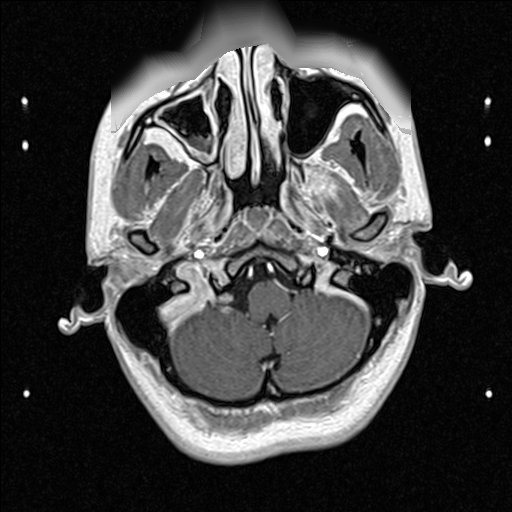
Axial MRI of the head at 1.5 T in a 34-year-old female patient, acquired for Gamma Knife radiosurgery planning. The patient's right is on the left of the image.
Slice 33 of 120, post-gadolinium T1-weighted (1.5 mm spacing, numbered from below).
FINDINGS:
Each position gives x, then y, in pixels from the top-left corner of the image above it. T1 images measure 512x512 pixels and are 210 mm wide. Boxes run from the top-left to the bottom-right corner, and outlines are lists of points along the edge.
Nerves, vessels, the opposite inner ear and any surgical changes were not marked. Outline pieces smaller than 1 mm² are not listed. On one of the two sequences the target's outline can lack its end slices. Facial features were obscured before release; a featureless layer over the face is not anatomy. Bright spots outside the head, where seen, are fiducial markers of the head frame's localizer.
On the patient's right side there is an acoustic neuroma (vestibular schwannoma): box {"left": 219, "top": 294, "right": 232, "bottom": 302}. It measures 5.3 x 3.1 mm on this slice (longest diameter and the width at right angles to it). The lesion enhances. This slice clips the lower edge of the tumor.
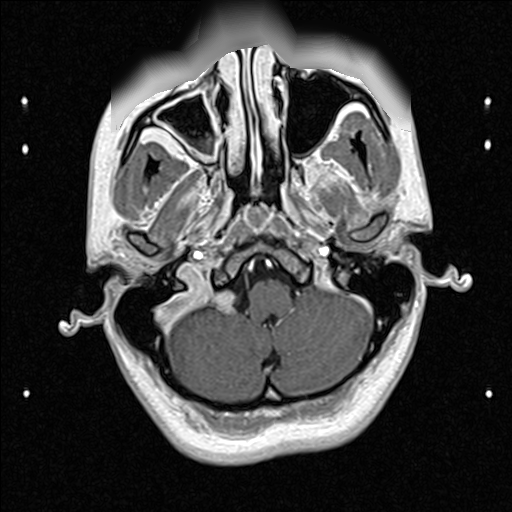
Slice 34 of 120, post-gadolinium T1-weighted.
Schwannoma, outline [213,298], [217,294], [226,291], [231,293], [235,296], [232,304], [234,311], [231,311], [229,313], [225,313], [225,310], [219,310], [217,308], [218,306], [218,304], [212,301]. It measures 10 x 8.5 mm on this slice (longest diameter and the width at right angles to it). The lesion enhances fairly homogeneously.
IMPRESSION:
These levels pass through the lower part of a right acoustic neuroma (vestibular schwannoma) that spans 28 mm from bottom to top.